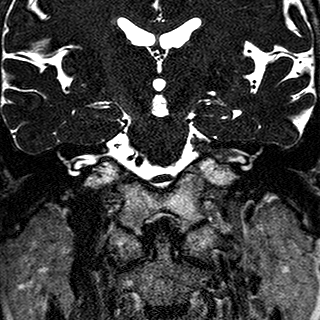
Coronal MRI of the internal auditory canals at 1.5 T in a woman, from routine clinical care. The patient's right is on the left of the image.
Slice 39 of 80, heavily T2-weighted (0.6 mm spacing, numbered from anterior to posterior).
FINDINGS:
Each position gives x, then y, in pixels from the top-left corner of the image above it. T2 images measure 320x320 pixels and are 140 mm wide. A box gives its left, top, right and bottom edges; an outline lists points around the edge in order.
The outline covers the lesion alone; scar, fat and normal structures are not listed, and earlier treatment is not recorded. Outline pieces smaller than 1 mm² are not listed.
Left acoustic neuroma (vestibular schwannoma): outline (x=193, y=143), (x=194, y=151), (x=206, y=155), (x=224, y=155), (x=224, y=158), (x=222, y=159), (x=238, y=154), (x=228, y=148), (x=213, y=147), (x=208, y=142), (x=196, y=140). On this slice it is 20 mm along its longest axis and 5.8 mm across. It is darker than the cerebrospinal fluid.
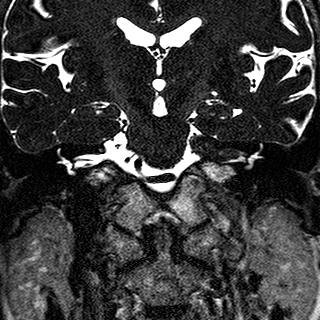
1.2 mm further back: slice 41/80.
Tumor: outline (x=191, y=143), (x=192, y=151), (x=197, y=153), (x=198, y=156), (x=212, y=158), (x=219, y=163), (x=226, y=162), (x=226, y=160), (x=237, y=159), (x=239, y=154), (x=236, y=151), (x=230, y=150), (x=230, y=148), (x=218, y=148), (x=213, y=146), (x=209, y=137), (x=197, y=136), (x=193, y=139), (x=193, y=143). On this slice it is 22 mm along its longest axis and 10 mm across. Compared with the bright fluid it appears gray.
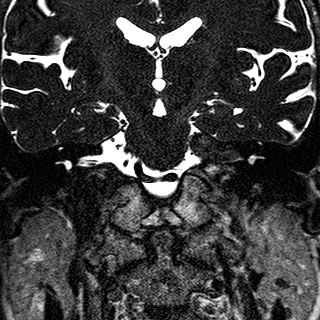
1.2 mm further back: slice 43/80.
Tumor: outline (x=193, y=136), (x=192, y=151), (x=201, y=157), (x=202, y=161), (x=221, y=164), (x=227, y=160), (x=237, y=159), (x=239, y=153), (x=230, y=148), (x=218, y=148), (x=214, y=145), (x=213, y=139), (x=207, y=135). On this slice it is 22 mm along its longest axis and 11 mm across.
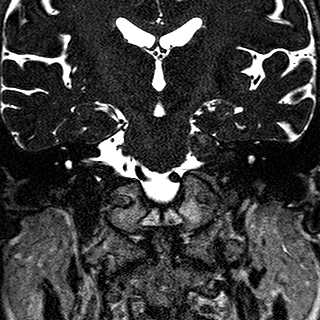
1.2 mm further back: slice 45/80.
Tumor: outline (x=191, y=136), (x=189, y=144), (x=191, y=144), (x=192, y=151), (x=195, y=154), (x=195, y=158), (x=198, y=158), (x=198, y=161), (x=222, y=164), (x=223, y=162), (x=237, y=159), (x=235, y=153), (x=221, y=152), (x=221, y=149), (x=226, y=148), (x=219, y=148), (x=216, y=145), (x=215, y=139), (x=207, y=134), (x=195, y=133). On this slice it is 22 mm along its longest axis and 12 mm across.
Impression:
The tumor is at its largest in this plane on slice 45: 22 x 12 mm. Over all slices it spans 16 mm from front to back, with a volume of 1.6 cm³.